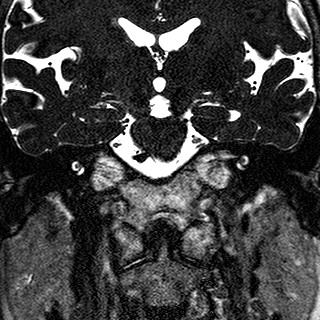
Coronal 1.5 T MRI through the temporal bones and posterior fossa of a female patient; standard radiological display.
High-resolution T2-weighted (DRIVE), slice 36 of 80 (counted from the front, 0.6 mm apart).
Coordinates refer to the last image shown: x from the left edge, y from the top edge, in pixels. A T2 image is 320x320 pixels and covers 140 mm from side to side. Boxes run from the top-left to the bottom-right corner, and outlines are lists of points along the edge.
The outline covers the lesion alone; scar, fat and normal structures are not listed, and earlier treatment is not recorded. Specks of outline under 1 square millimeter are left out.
There is a left-sided vestibular schwannoma (acoustic neuroma), box x1=199, y1=146, x2=217, y2=150. Longest in-plane diameter 7.9 mm, perpendicular width 2.1 mm.
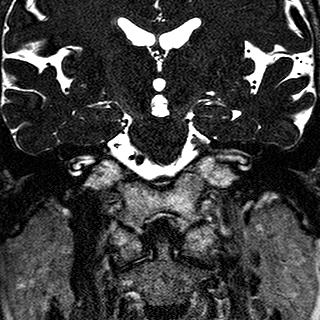
Slice 38 of 80, 1.2 mm further back.
Schwannoma, outline (x=195, y=143), (x=196, y=144), (x=195, y=149), (x=200, y=150), (x=200, y=153), (x=215, y=153), (x=215, y=154), (x=227, y=154), (x=227, y=155), (x=237, y=154), (x=237, y=152), (x=231, y=152), (x=231, y=150), (x=228, y=150), (x=226, y=148), (x=212, y=147), (x=211, y=145), (x=199, y=142). Longest in-plane diameter 19 mm, perpendicular width 4.9 mm.
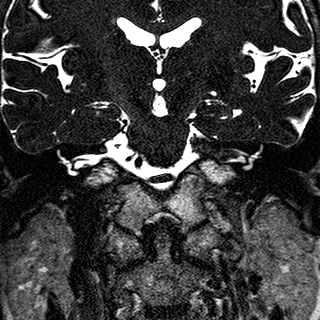
Slice 40 of 80, 1.2 mm further back.
Schwannoma, outline (x=191, y=143), (x=192, y=151), (x=195, y=151), (x=195, y=153), (x=202, y=155), (x=219, y=155), (x=219, y=158), (x=215, y=159), (x=220, y=159), (x=220, y=162), (x=224, y=162), (x=224, y=160), (x=230, y=159), (x=230, y=157), (x=238, y=157), (x=239, y=154), (x=229, y=148), (x=214, y=147), (x=204, y=139), (x=196, y=138). Longest in-plane diameter 22 mm, perpendicular width 8.2 mm. Compared with the bright fluid it appears gray.
These levels pass through the front part of a left vestibular schwannoma (acoustic neuroma) that spans 16 mm from front to back.